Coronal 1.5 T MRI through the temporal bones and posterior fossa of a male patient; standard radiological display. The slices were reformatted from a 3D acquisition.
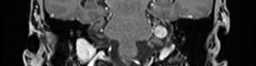
Slice 20 of 30, post-gadolinium T1-weighted (0.8 mm spacing, numbered from anterior to posterior).
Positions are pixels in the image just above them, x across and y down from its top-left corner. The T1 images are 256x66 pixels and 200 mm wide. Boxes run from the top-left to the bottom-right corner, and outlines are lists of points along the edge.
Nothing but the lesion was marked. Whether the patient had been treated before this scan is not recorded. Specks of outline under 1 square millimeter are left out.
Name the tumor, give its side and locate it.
There is a left-sided vestibular schwannoma (acoustic neuroma), outline (x=158, y=24), (x=158, y=26), (x=155, y=27), (x=154, y=35), (x=156, y=35), (x=156, y=37), (x=158, y=37), (x=160, y=39), (x=164, y=39), (x=167, y=37), (x=167, y=34), (x=169, y=33), (x=166, y=28), (x=164, y=28), (x=163, y=26), (x=159, y=26). Longest in-plane diameter 12 mm, perpendicular width 11 mm. It is bright after contrast.
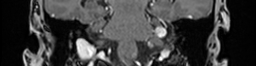
Slice 21 of 30.
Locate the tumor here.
Schwannoma, outline (x=156, y=27), (x=155, y=35), (x=157, y=35), (x=157, y=37), (x=164, y=38), (x=165, y=35), (x=168, y=34), (x=166, y=31), (x=166, y=28), (x=163, y=28), (x=161, y=26). Longest in-plane diameter 11 mm, perpendicular width 9.5 mm.
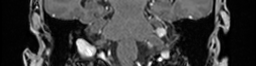
Slice 22 of 30.
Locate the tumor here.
Schwannoma, outline (x=156, y=30), (x=157, y=31), (x=156, y=35), (x=158, y=35), (x=158, y=37), (x=163, y=37), (x=165, y=34), (x=167, y=34), (x=166, y=29), (x=164, y=29), (x=164, y=28), (x=157, y=28), (x=157, y=30). Longest in-plane diameter 9 mm, perpendicular width 8.1 mm. The lesion enhances fairly homogeneously.
These levels pass through the back part of the tumor, which measures 13 mm from front to back in all.